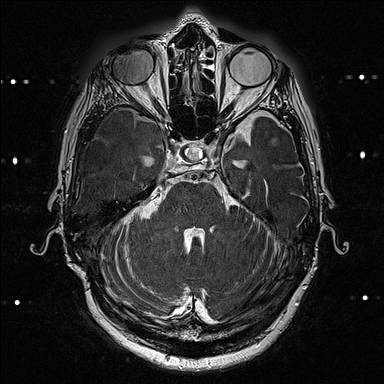
Axial MRI of the head at 1.5 T in a 63-year-old female patient, acquired for Gamma Knife radiosurgery planning. The patient's right is on the left of the image.
Slice 30 of 40, thin-slice T2-weighted TSE (1.5 mm spacing, numbered from below).
Findings:
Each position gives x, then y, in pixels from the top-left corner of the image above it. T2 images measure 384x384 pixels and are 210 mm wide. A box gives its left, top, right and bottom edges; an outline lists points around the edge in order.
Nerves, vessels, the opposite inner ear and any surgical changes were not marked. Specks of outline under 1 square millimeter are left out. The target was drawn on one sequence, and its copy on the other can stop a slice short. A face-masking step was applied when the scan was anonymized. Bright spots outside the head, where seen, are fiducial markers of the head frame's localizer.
Right vestibular schwannoma: outline (153, 196), (153, 198), (148, 204), (142, 207), (139, 207), (139, 204), (146, 199), (148, 196). It measures 10 x 3.6 mm on this slice (longest diameter and the width at right angles to it).
IMPRESSION:
This level passes through the upper part of the tumor, which is 10 mm tall in all.